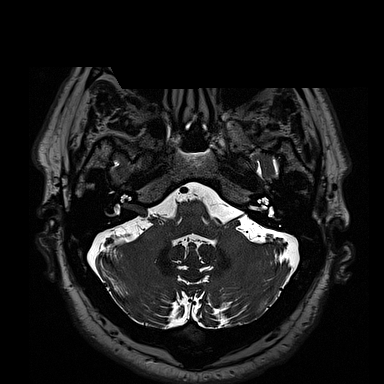
Routine MRI of the internal auditory meatuses and cerebellopontine angles, axial plane, 3 T, male patient. The patient's left is on the viewer's right.
High-resolution T2-weighted (SPACE) image, slice 23/60 from the bottom; slice spacing 0.5 mm.
FINDINGS:
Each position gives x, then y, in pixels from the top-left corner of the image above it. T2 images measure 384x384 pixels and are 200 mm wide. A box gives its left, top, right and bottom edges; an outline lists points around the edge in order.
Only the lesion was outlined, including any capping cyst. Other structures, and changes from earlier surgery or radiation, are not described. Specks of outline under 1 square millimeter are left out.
On the patient's right side there is an acoustic neuroma (vestibular schwannoma): outline [123,204], [124,208], [134,210], [137,213], [139,213], [142,217], [148,217], [148,210], [145,210], [141,205], [127,204], [127,203]. It measures 15 x 5.4 mm on this slice (longest diameter and the width at right angles to it). It is darker than the cerebrospinal fluid.
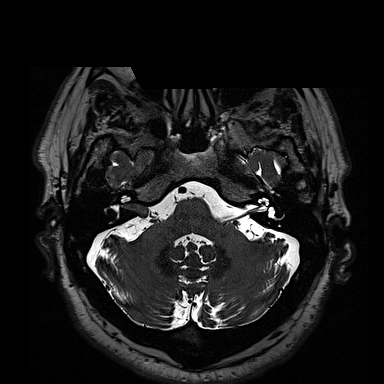
Slice 25 of 60.
Tumor: outline [124,206], [124,208], [127,210], [136,212], [140,218], [147,218], [149,215], [148,208], [146,208], [142,205], [126,204]. It measures 14 x 6.6 mm on this slice (longest diameter and the width at right angles to it). It is darker than the cerebrospinal fluid.
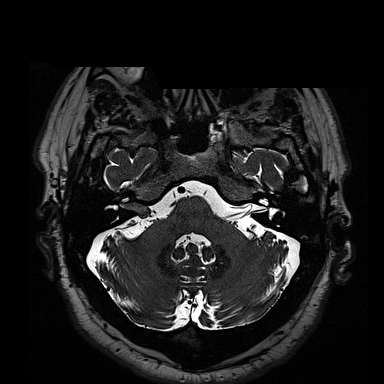
Slice 27 of 60.
Tumor: outline [124,204], [125,208], [135,211], [139,215], [139,217], [142,219], [146,219], [146,218], [150,217], [151,209], [149,209], [149,207], [146,207], [146,206], [144,206], [142,204], [139,204], [139,203]. It measures 15 x 7.1 mm on this slice (longest diameter and the width at right angles to it).
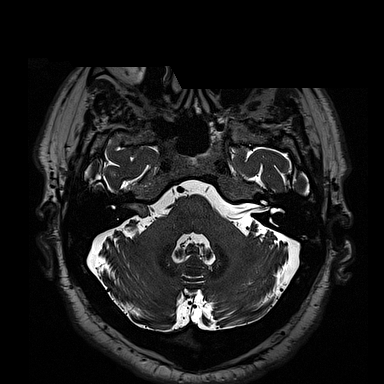
Slice 29 of 60.
Tumor: outline [123,205], [123,208], [125,208], [125,209], [135,210], [136,213], [139,215], [139,217], [141,217], [141,218], [146,218], [150,214], [150,211], [149,211], [147,205], [144,205], [144,204], [130,202], [128,204]. It measures 15 x 7.3 mm on this slice (longest diameter and the width at right angles to it). Its signal is lower than that of CSF on this sequence.
Summary:
The tumor is at its widest on slice 27: 15 x 7.1 mm. Over all slices it is 8.5 mm tall, with a volume of 0.32 cm³.